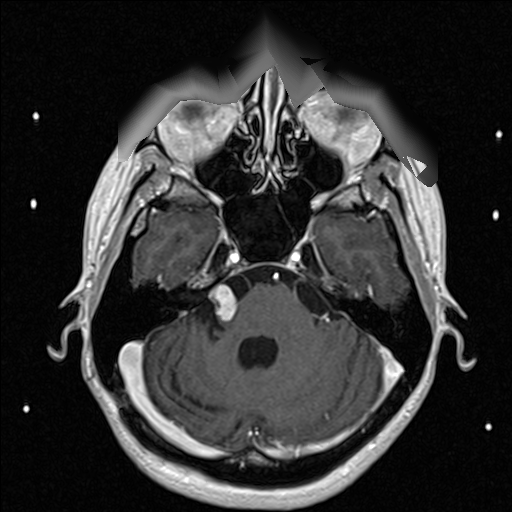
Axial MRI of the head at 1.5 T in a 43-year-old female patient, acquired for Gamma Knife radiosurgery planning. The patient's right is on the left of the image.
Contrast-enhanced T1-weighted image, slice 38/120 from the bottom; slice spacing 1.5 mm.
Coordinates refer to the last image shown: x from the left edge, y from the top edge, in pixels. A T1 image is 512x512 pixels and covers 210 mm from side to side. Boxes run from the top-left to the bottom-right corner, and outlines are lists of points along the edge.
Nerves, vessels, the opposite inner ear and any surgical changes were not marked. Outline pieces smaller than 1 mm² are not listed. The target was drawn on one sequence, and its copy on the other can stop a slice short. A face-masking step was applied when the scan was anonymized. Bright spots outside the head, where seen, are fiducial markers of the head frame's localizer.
Right vestibular schwannoma: outline [219,285], [228,287], [231,290], [236,300], [237,305], [236,311], [231,319], [229,321], [222,320], [220,316], [217,314], [217,303], [210,299], [209,295], [211,291]. It measures 15 x 10 mm on this slice (longest diameter and the width at right angles to it). The lesion enhances.
This level passes through the middle part of a right vestibular schwannoma that spans 16 mm from bottom to top.